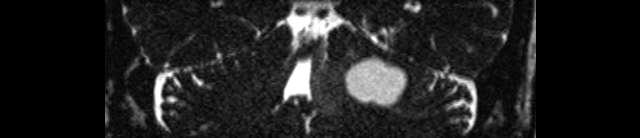
Coronal 1.5 T MRI through the temporal bones and posterior fossa of a man; standard radiological display. The slices were reformatted from a 3D acquisition.
High-resolution T2-weighted (SPACE), slice 87 of 100 (counted from the front, 0.4 mm apart).
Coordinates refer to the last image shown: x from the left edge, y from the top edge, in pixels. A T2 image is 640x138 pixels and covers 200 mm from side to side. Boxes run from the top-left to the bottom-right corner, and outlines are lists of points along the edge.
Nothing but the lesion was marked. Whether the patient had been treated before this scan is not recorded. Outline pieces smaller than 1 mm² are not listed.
Left vestibular schwannoma: outline (363,54), (358,62), (354,62), (345,70), (343,78), (345,83), (341,85), (342,92), (356,104), (365,104), (372,108), (386,109), (391,104), (399,104), (401,97), (409,90), (408,71), (392,62), (385,61), (383,55). It measures 22 x 18 mm on this slice (longest diameter and the width at right angles to it). Its signal is lower than that of CSF on this sequence.
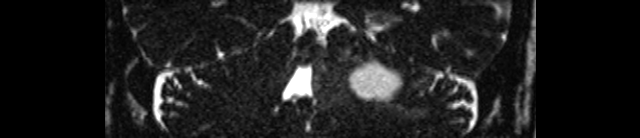
Slice 90 of 100, 1.2 mm further back.
Schwannoma, outline (345,85), (346,92), (352,93), (357,98), (365,99), (370,104), (393,101), (395,94), (407,89), (405,86), (407,77), (400,69), (393,68), (386,62), (360,62), (356,68), (350,71), (347,76), (349,83). It measures 20 x 14 mm on this slice (longest diameter and the width at right angles to it).
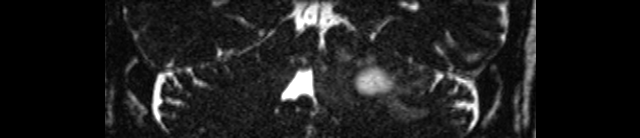
Slice 93 of 100, 1.2 mm further back.
Schwannoma, outline (349,85), (353,92), (359,93), (362,96), (380,97), (383,94), (393,93), (400,89), (399,84), (402,77), (394,73), (391,68), (378,67), (375,62), (369,62), (365,68), (361,68), (360,74), (351,77), (353,83). It measures 17 x 11 mm on this slice (longest diameter and the width at right angles to it). Compared with the bright fluid it appears gray.
These levels pass through the back part of the tumor, which measures 34 mm from front to back in all.